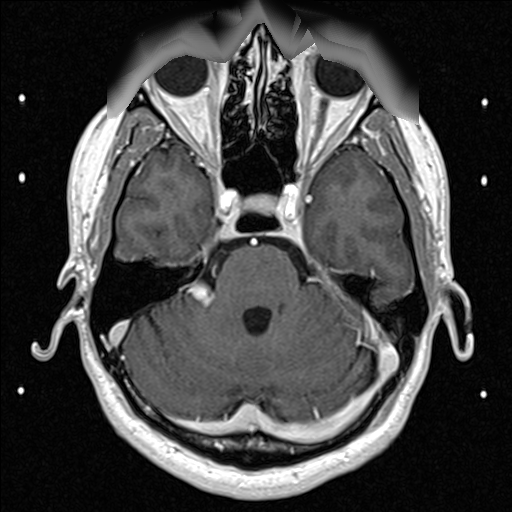
MRI through the posterior fossa, axial plane, 1.5 T. 34-year-old man; planning study for stereotactic radiosurgery. Anterior is up and the patient's left is on the viewer's right.
Contrast-enhanced T1-weighted image, slice 44/120 from the bottom; slice spacing 1.5 mm.
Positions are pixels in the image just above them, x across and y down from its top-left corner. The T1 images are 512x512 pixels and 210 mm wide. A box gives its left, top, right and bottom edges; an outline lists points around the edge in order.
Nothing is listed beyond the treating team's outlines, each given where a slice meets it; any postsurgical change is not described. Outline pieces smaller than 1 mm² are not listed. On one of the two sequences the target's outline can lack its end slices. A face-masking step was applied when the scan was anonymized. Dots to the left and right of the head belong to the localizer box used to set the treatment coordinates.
There is a right-sided vestibular schwannoma, outline (208, 306), (205, 306), (202, 301), (197, 299), (193, 295), (192, 288), (195, 284), (204, 284), (209, 290), (209, 296), (211, 294), (210, 302). Longest in-plane diameter 10 mm, perpendicular width 6.8 mm. The lesion enhances fairly homogeneously.
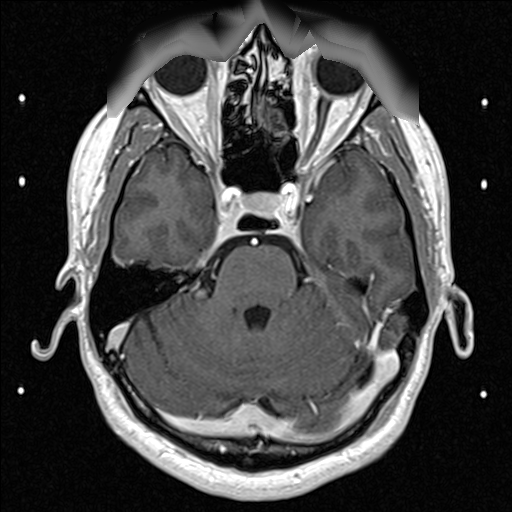
Slice 45 of 120, contrast-enhanced T1-weighted.
The tumor on this image: box [197, 291, 205, 296]. Longest in-plane diameter 3.6 mm, perpendicular width 2.5 mm. It enhances and is brighter than brain. This slice clips the upper edge of the tumor.
These levels pass through the upper part of the tumor, which is 15 mm tall in all.